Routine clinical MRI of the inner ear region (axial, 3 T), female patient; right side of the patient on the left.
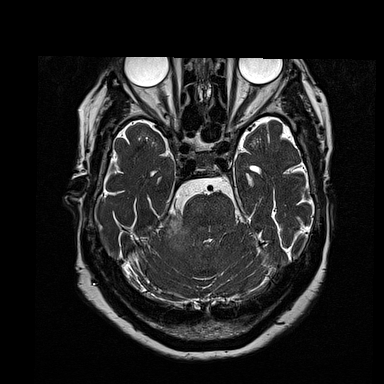
Slice 49 of 60, high-resolution T2-weighted (SPACE) (0.5 mm spacing, numbered from below).
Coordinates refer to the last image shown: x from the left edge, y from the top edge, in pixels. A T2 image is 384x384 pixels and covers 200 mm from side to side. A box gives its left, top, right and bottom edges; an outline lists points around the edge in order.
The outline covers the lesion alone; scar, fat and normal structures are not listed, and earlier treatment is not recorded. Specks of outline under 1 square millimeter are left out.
On the patient's right side there is a vestibular schwannoma: box x1=165, y1=215, x2=181, y2=235. Longest in-plane diameter 11 mm, perpendicular width 9.9 mm. Its signal is lower than that of CSF on this sequence.
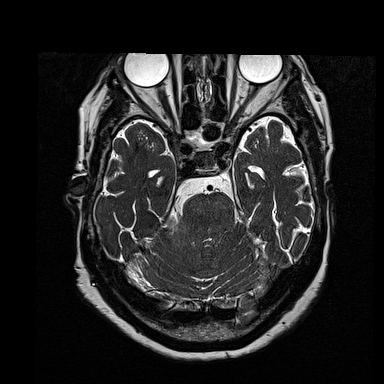
Slice 51 of 60.
Schwannoma, box x1=167, y1=217, x2=175, y2=228. Longest in-plane diameter 7 mm, perpendicular width 5 mm.
These levels pass through the upper part of a right vestibular schwannoma that spans 22 mm from bottom to top.